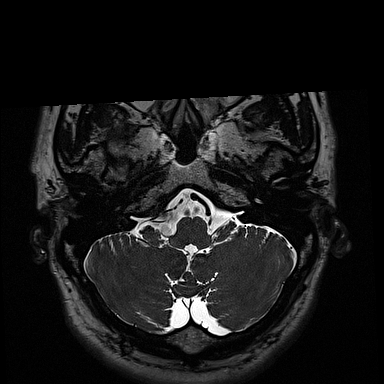
Routine clinical MRI of the inner ear region (axial, 3 T), man; right side of the patient on the left.
Heavily T2-weighted image, slice 17/60 from the bottom; slice spacing 0.5 mm.
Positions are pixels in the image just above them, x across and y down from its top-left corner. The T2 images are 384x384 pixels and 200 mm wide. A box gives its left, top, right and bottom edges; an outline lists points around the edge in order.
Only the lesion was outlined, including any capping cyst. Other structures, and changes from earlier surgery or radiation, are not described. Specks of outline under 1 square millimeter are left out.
There is a right-sided vestibular schwannoma, box (x1=161 y1=226 x2=172 y2=237). It measures 7.3 x 6.5 mm on this slice (longest diameter and the width at right angles to it). Compared with the bright fluid it appears gray.
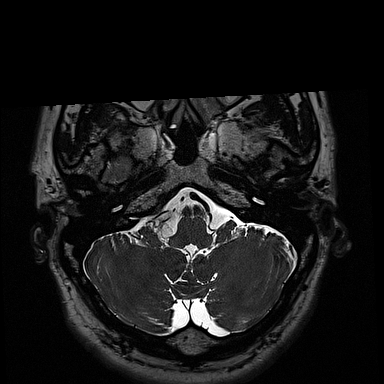
1 mm higher: slice 19/60.
Tumor: box (x1=147 y1=218 x2=170 y2=240). It measures 14 x 10 mm on this slice (longest diameter and the width at right angles to it).
These levels pass through the lower part of the tumor, which is 20 mm tall in all.